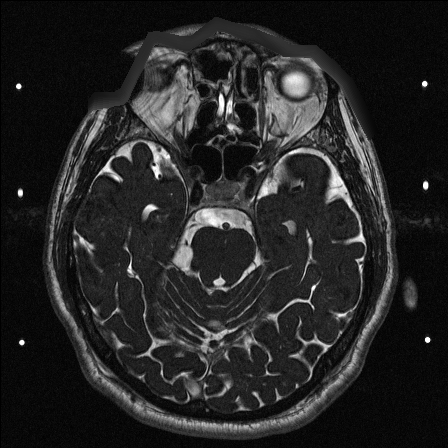
70-year-old male patient. Axial 1.5 T MRI through the skull base and posterior fossa, done to plan Gamma Knife treatment; right side of the patient on the left.
High-resolution T2-weighted (CISS), slice 38 of 80 (counted upward, 1.5 mm apart).
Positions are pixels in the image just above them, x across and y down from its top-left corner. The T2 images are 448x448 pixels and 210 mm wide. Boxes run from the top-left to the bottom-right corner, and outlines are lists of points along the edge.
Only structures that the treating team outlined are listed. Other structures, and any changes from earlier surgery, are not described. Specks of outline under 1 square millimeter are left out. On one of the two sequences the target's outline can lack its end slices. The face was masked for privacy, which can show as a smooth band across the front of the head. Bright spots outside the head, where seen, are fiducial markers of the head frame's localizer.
Right vestibular schwannoma: outline (192,248), (194,257), (191,264), (184,268), (177,266), (173,262), (173,256), (180,244). Longest in-plane diameter 12 mm, perpendicular width 10 mm.
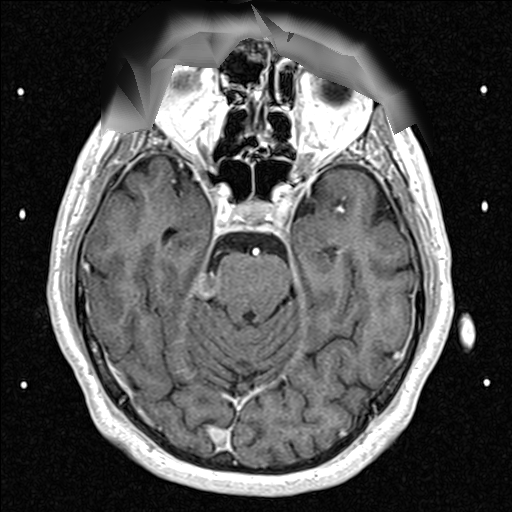
Nearly the same level, T1-weighted with contrast, slice 44/120.
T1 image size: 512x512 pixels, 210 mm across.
Schwannoma, outline (218,277), (221,287), (217,295), (209,300), (204,299), (201,298), (197,293), (197,286), (205,272), (208,272), (210,275). Longest in-plane diameter 12 mm, perpendicular width 9.9 mm.
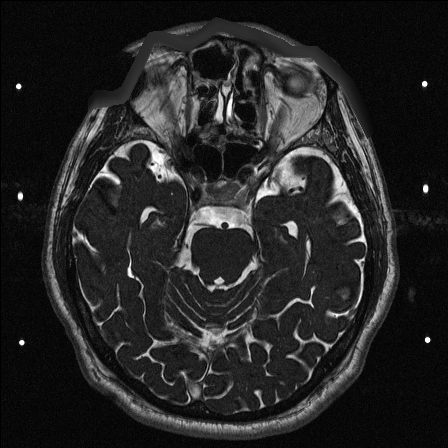
Next slice up, high-resolution T2-weighted (CISS) (39 of 80).
Schwannoma, box (x1=182 y1=251 x2=192 y2=264). Longest in-plane diameter 6 mm, perpendicular width 5.1 mm.
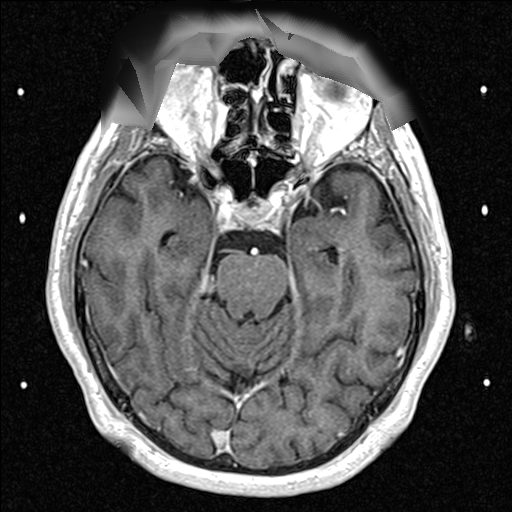
Nearly the same level, T1-weighted with contrast, slice 45/120.
Schwannoma, box (x1=208 y1=282 x2=217 y2=294). Longest in-plane diameter 5.3 mm, perpendicular width 4.5 mm. This is the highest slice with a tumor outline.
These levels pass through the upper part of a right vestibular schwannoma that spans 28 mm from bottom to top.